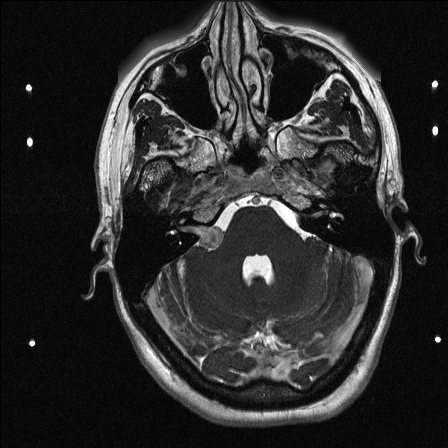
MRI through the posterior fossa, axial plane, 1.5 T. 44-year-old woman; planning study for stereotactic radiosurgery. Anterior is up and the patient's left is on the viewer's right.
Slice 35 of 80, high-resolution T2-weighted (CISS) (1.5 mm spacing, numbered from below).
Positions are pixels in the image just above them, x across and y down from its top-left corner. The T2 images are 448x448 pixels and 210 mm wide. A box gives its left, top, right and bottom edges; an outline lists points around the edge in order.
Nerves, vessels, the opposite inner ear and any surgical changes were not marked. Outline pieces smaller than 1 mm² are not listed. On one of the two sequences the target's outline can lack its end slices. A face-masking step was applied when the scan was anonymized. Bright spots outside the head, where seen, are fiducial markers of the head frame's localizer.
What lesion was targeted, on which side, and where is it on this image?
Right vestibular schwannoma: box {"x1": 199, "y1": 226, "x2": 223, "y2": 248}. Longest in-plane diameter 12 mm, perpendicular width 12 mm. Compared with the bright fluid it appears gray.
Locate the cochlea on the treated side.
The right cochlea: box {"x1": 180, "y1": 220, "x2": 184, "y2": 223}.
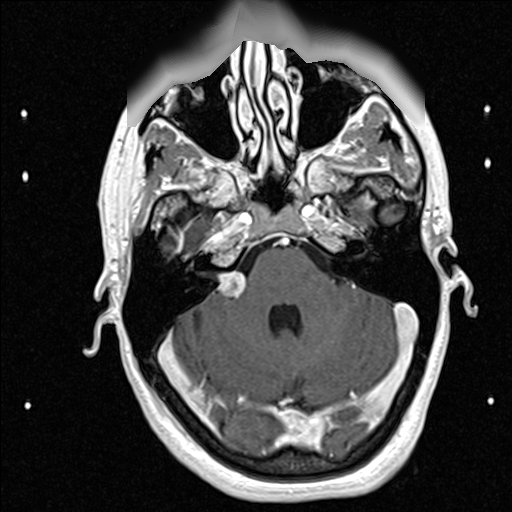
The matching T1-weighted with contrast slice (40 of 120).
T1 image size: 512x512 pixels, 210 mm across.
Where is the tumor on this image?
The tumor on this image: box {"x1": 218, "y1": 272, "x2": 246, "y2": 296}. Longest in-plane diameter 12 mm, perpendicular width 12 mm. It enhances and is brighter than brain.
Largest axial size 12 x 12 mm, craniocaudal extent 10 mm, volume 0.63 cm³ (from the T1 outlines on all slices).
At their closest over all slices, the outlines of the tumor and the cochlea are 7.6 mm apart.